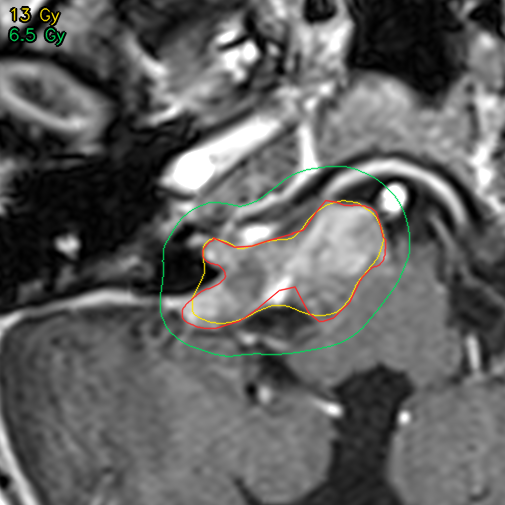
Radiosurgery plan review: outlines and dose lines on magnified axial MRI, field 69 mm wide, radiological orientation. 42-year-old woman.
T1-weighted with contrast, lower part of the target.
Findings:
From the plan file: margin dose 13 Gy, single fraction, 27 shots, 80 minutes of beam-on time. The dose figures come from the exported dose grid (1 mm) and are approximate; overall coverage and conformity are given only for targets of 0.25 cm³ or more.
Red: the target, a right vestibular schwannoma. Yellow: the 13 Gy prescription isodose line. Green: the 6.5 Gy line, half the prescription. The prescription line covers about 94% of the target on this slice.
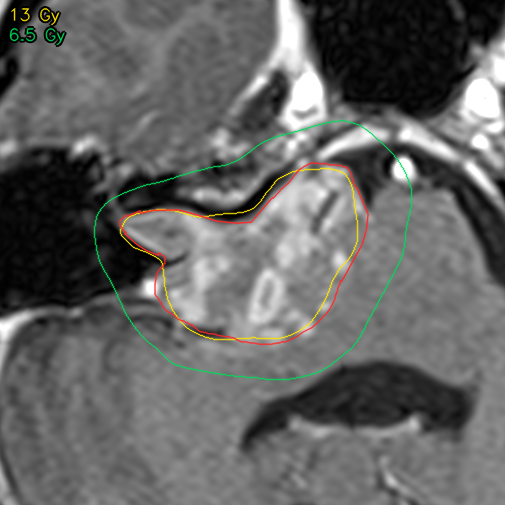
Level of the largest cross-section, T1-weighted with contrast.
The prescription line covers about 92% of the target on this slice.
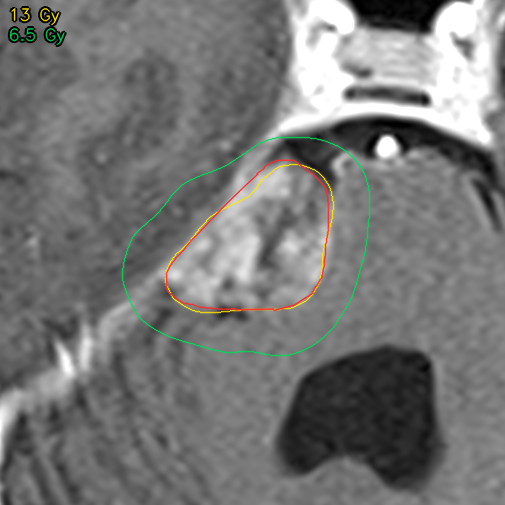
T1-weighted with contrast, upper part of the target.
The prescription line covers about 96% of the target on this slice.
Impression:
The target volume is 7.3 cm³ and the prescription isodose volume is 7.6 cm³. Coverage is about 93% and selectivity about 0.89, for a Paddick conformity index of about 0.83. The gradient index is about 2.7. The maximum dose is about 25 Gy, so the prescription falls on the 53% isodose.